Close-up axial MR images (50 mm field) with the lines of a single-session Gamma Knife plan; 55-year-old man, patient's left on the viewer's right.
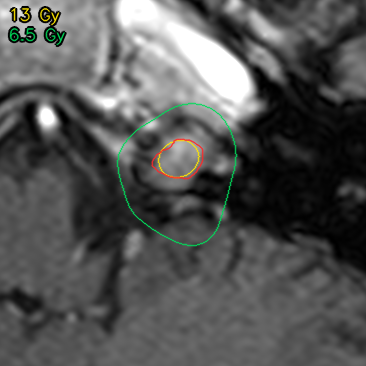
Lower level, contrast-enhanced T1-weighted 3D gradient-echo.
Findings:
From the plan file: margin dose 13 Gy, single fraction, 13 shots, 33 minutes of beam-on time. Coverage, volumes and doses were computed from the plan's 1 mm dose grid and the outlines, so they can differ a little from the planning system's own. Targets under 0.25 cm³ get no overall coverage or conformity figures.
The red line is the outline of the target, a left vestibular schwannoma (acoustic neuroma). The yellow line is the prescription isodose, 13 Gy, and the green line is half of it, 6.5 Gy. On this slice about 82% of the target is inside the prescription isodose, and the rest lies outside it.
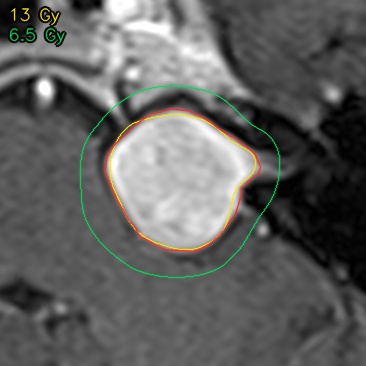
Level of the largest cross-section, contrast-enhanced T1-weighted 3D gradient-echo.
The prescription line covers about 94% of the target on this slice.
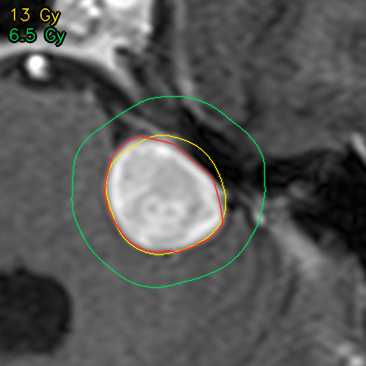
Upper level, contrast-enhanced T1-weighted 3D gradient-echo.
The prescription line covers about 97% of the target on this slice.
Impression:
The target volume is 3.3 cm³ and the prescription isodose volume is 3.3 cm³. Coverage is about 94% and selectivity about 0.94, for a Paddick conformity index of about 0.88. The gradient index is about 2.7. The maximum dose is about 26 Gy, so the prescription falls on the 51% isodose.